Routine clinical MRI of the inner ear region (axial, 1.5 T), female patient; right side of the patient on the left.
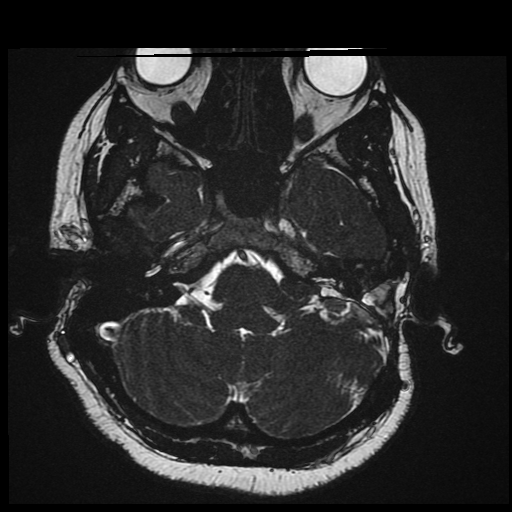
FIESTA, slice 30 of 64 (counted upward, 0.5 mm apart).
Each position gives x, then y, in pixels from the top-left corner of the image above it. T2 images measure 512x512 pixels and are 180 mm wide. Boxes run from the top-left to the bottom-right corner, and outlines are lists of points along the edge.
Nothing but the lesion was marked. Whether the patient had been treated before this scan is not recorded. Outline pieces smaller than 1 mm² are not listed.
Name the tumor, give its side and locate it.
Left vestibular schwannoma: box {"left": 281, "top": 279, "right": 320, "bottom": 299}. Longest in-plane diameter 14 mm, perpendicular width 7.1 mm. Its signal is lower than that of CSF on this sequence.
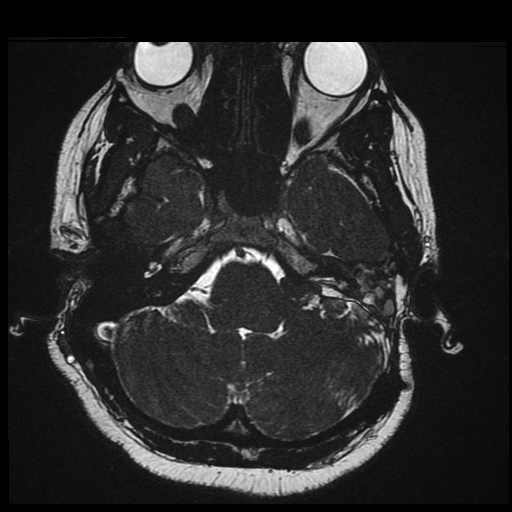
Slice 32 of 64, 1 mm higher.
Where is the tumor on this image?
Tumor: box {"left": 281, "top": 277, "right": 321, "bottom": 299}. Longest in-plane diameter 14 mm, perpendicular width 7.8 mm.
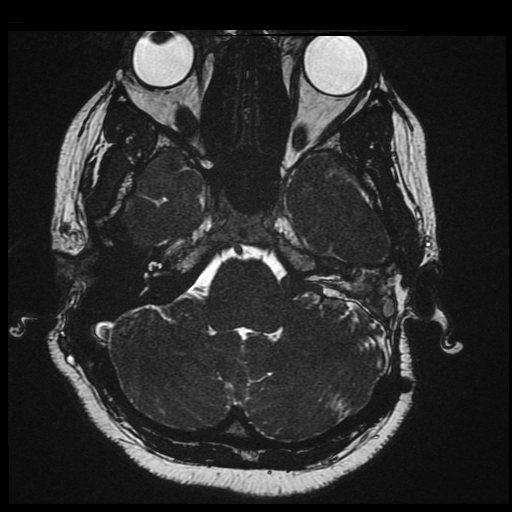
Slice 34 of 64, 1 mm higher.
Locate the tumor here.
Tumor: box {"left": 281, "top": 274, "right": 324, "bottom": 298}. Longest in-plane diameter 16 mm, perpendicular width 8.1 mm. Compared with the bright fluid it appears gray.
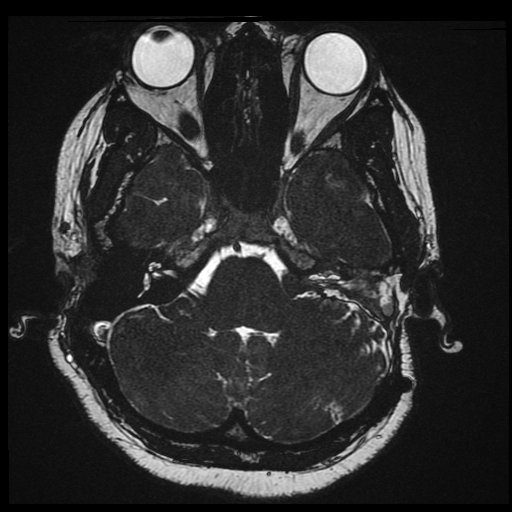
Slice 36 of 64, 1 mm higher.
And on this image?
Tumor: box {"left": 282, "top": 275, "right": 324, "bottom": 298}. Longest in-plane diameter 16 mm, perpendicular width 9.2 mm. Compared with the bright fluid it appears gray.
These levels pass through the middle part of a left vestibular schwannoma that spans 15 mm from bottom to top.